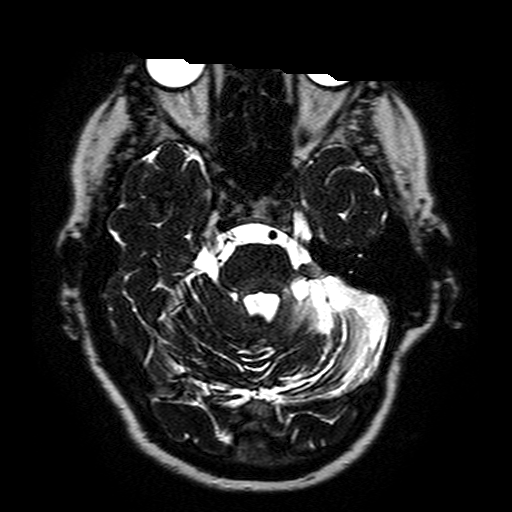
Axial MRI of the internal auditory canals at 1.5 T in a woman, from routine clinical care. The patient's right is on the left of the image.
Slice 48 of 72, heavily T2-weighted (0.6 mm spacing, numbered from below).
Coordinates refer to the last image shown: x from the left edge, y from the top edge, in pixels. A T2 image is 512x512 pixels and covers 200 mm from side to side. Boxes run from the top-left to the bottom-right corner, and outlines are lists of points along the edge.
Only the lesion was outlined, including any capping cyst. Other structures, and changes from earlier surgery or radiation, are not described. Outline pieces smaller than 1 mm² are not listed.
There is a left-sided vestibular schwannoma, outline (299, 265), (299, 270), (301, 271), (302, 275), (306, 276), (307, 278), (319, 278), (323, 274), (322, 267), (319, 266), (317, 263), (307, 263), (304, 265). It measures 9.9 x 6.8 mm on this slice (longest diameter and the width at right angles to it). Its signal is lower than that of CSF on this sequence.
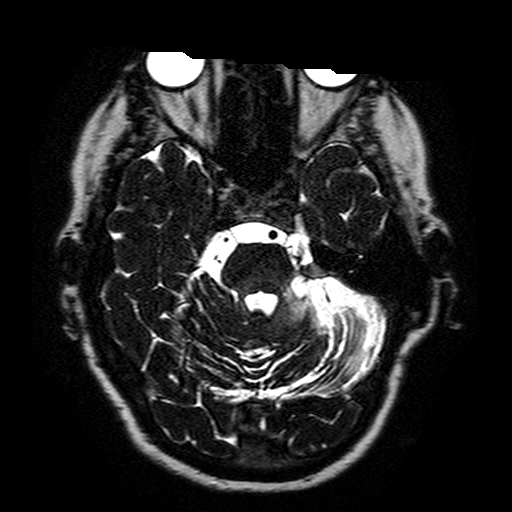
Slice 50 of 72.
Schwannoma, outline (301, 267), (301, 274), (303, 274), (304, 276), (306, 276), (309, 279), (319, 280), (319, 279), (328, 275), (326, 270), (318, 267), (316, 264), (308, 263), (307, 265), (303, 265). It measures 11 x 6.3 mm on this slice (longest diameter and the width at right angles to it). It is darker than the cerebrospinal fluid.
These levels pass through the upper part of a left vestibular schwannoma that spans 19 mm from bottom to top.